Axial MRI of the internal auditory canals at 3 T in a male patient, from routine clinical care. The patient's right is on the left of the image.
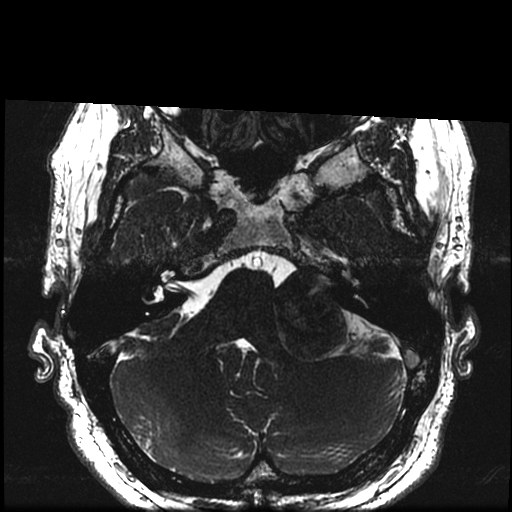
High-resolution T2-weighted (FIESTA) image, slice 33/72 from the bottom; slice spacing 0.5 mm.
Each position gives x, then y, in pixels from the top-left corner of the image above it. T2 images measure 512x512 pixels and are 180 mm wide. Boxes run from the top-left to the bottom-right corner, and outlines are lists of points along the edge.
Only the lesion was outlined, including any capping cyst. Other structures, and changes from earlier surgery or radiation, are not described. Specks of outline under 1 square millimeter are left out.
On the patient's left side there is a vestibular schwannoma: outline (298,270), (275,289), (277,325), (289,351), (301,359), (319,359), (343,345), (346,321), (340,307), (327,296), (326,288), (313,292), (320,278), (309,270). It measures 32 x 24 mm on this slice (longest diameter and the width at right angles to it). Compared with the bright fluid it appears gray.
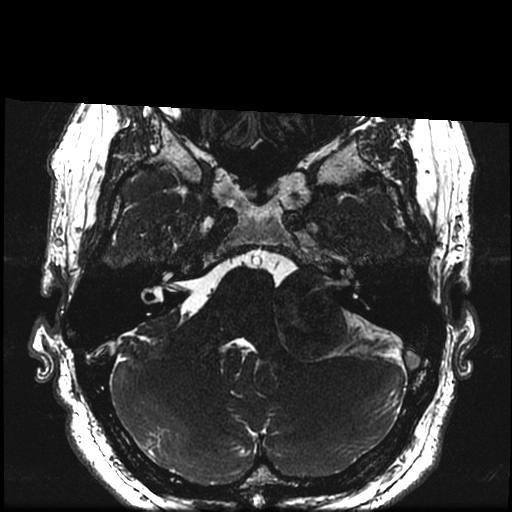
Slice 35 of 72, 1 mm higher.
Schwannoma, outline (303,267), (288,273), (277,287), (277,333), (292,357), (318,359), (344,342), (347,337), (346,318), (342,310), (327,299), (327,290), (318,289), (323,277), (321,271). It measures 33 x 25 mm on this slice (longest diameter and the width at right angles to it).
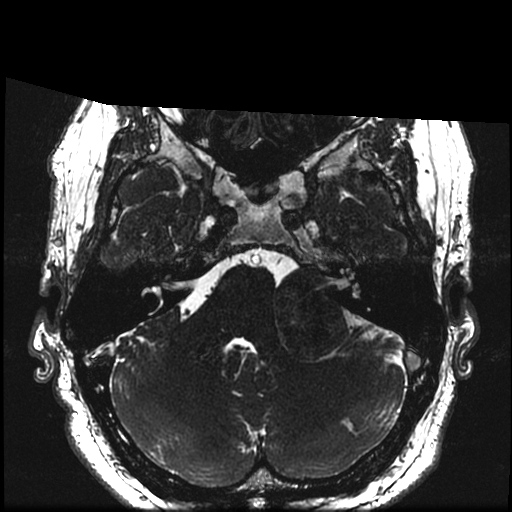
Slice 37 of 72, 1 mm higher.
Schwannoma, outline (301,269), (287,276), (277,288), (277,323), (281,339), (292,355), (302,360), (319,361), (331,355), (348,336), (347,320), (340,307), (320,291), (326,284), (323,274), (315,269). It measures 33 x 24 mm on this slice (longest diameter and the width at right angles to it).
These levels pass through the middle part of the tumor, which is 28 mm tall in all.